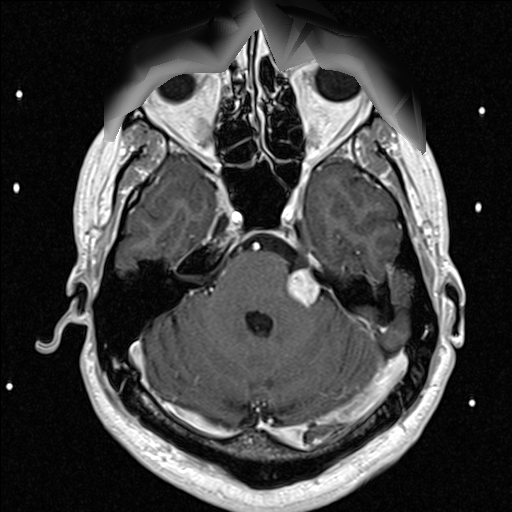
Axial MRI of the head at 1.5 T in a 50-year-old male patient, acquired for Gamma Knife radiosurgery planning. The patient's right is on the left of the image.
Slice 42 of 120, T1-weighted with contrast (1.5 mm spacing, numbered from below).
FINDINGS:
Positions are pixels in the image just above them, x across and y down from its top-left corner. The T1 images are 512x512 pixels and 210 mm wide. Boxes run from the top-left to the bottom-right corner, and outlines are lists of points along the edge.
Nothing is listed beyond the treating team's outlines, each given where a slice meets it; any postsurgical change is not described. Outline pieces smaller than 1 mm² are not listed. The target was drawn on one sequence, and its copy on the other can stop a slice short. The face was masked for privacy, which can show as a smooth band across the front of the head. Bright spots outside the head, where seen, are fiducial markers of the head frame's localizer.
On the patient's left side there is a vestibular schwannoma (acoustic neuroma): outline (310 305), (301 303), (294 298), (288 291), (287 287), (289 277), (294 272), (300 270), (308 270), (312 278), (320 286), (316 299). It measures 15 x 13 mm on this slice (longest diameter and the width at right angles to it). It enhances strongly and fairly evenly.
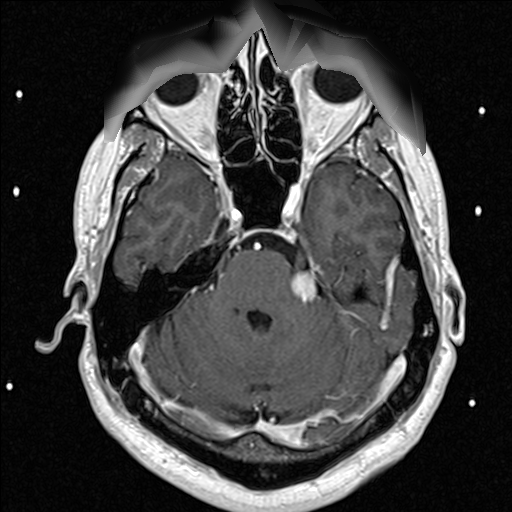
Next slice up, T1-weighted with contrast (43 of 120).
The tumor on this image: outline (298 273), (308 274), (309 275), (311 275), (314 279), (315 288), (315 297), (313 299), (311 300), (299 297), (300 296), (296 295), (293 292), (291 287), (292 282). It measures 12 x 9.9 mm on this slice (longest diameter and the width at right angles to it). Enhancement is strong and mostly uniform.
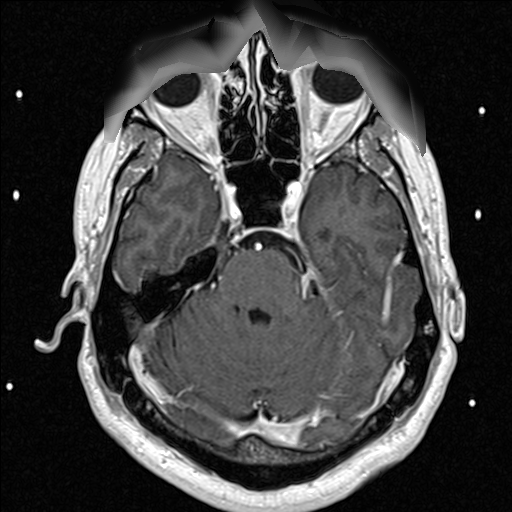
Next slice up, T1-weighted with contrast (44 of 120).
The tumor on this image: box {"x1": 301, "y1": 275, "x2": 309, "y2": 287}. It measures 5.1 x 3.8 mm on this slice (longest diameter and the width at right angles to it). It is bright after contrast. The tumor's outline ends on this slice.
IMPRESSION:
These levels pass through the upper part of the tumor, which is 22 mm tall in all.